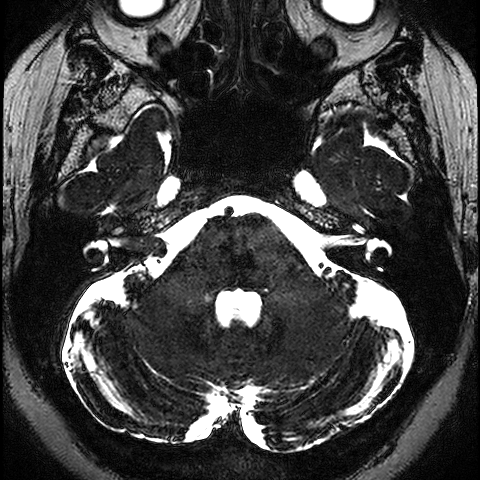
Axial MRI of the internal auditory canals at 3 T in a woman, from routine clinical care. The patient's right is on the left of the image.
Slice 26 of 47, heavily T2-weighted (0.5 mm spacing, numbered from below).
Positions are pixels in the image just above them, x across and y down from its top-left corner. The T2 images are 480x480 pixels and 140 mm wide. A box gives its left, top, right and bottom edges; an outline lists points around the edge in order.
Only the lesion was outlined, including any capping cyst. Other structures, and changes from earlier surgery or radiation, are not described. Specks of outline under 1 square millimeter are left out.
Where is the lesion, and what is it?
Right vestibular schwannoma (acoustic neuroma): outline (119 239), (119 243), (122 246), (124 246), (128 251), (133 252), (138 255), (151 254), (153 256), (166 255), (166 248), (164 241), (157 239), (152 236), (135 237), (135 238), (121 237). On this slice it is 14 mm along its longest axis and 6.5 mm across. Its signal is lower than that of CSF on this sequence.
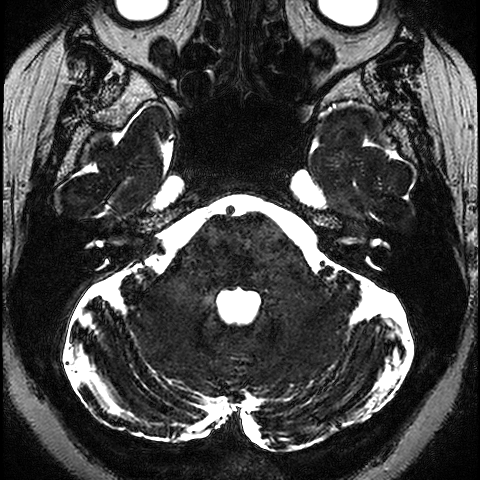
1 mm higher: slice 28/47.
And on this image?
The tumor on this image: outline (123 242), (124 248), (131 249), (134 251), (136 259), (148 258), (154 252), (160 252), (160 251), (164 252), (164 248), (162 244), (150 237), (131 236), (128 240). On this slice it is 12 mm along its longest axis and 7.2 mm across.
The tumor is at its widest on slice 26: 14 x 6.5 mm. Over all slices it is 5.5 mm tall, with a volume of 0.26 cm³.